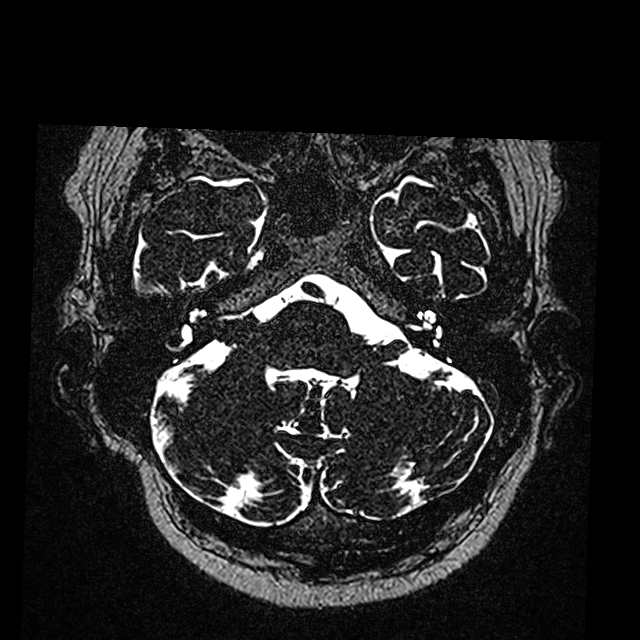
Routine clinical MRI of the inner ear region (axial, 1.5 T), male patient; right side of the patient on the left.
Heavily T2-weighted image, slice 32/72 from the bottom; slice spacing 0.6 mm.
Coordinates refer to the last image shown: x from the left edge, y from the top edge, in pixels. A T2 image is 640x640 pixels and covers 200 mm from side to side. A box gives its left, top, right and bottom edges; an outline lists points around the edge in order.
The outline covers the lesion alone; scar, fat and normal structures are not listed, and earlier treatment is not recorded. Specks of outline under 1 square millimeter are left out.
There is a right-sided vestibular schwannoma (acoustic neuroma), outline [258,320], [252,315], [252,313], [248,313], [241,319], [218,320], [216,318], [198,318], [195,327], [206,328], [208,332], [216,335], [218,340], [225,340], [228,344], [243,344], [255,337], [258,331]. It measures 20 x 10 mm on this slice (longest diameter and the width at right angles to it). It is darker than the cerebrospinal fluid.
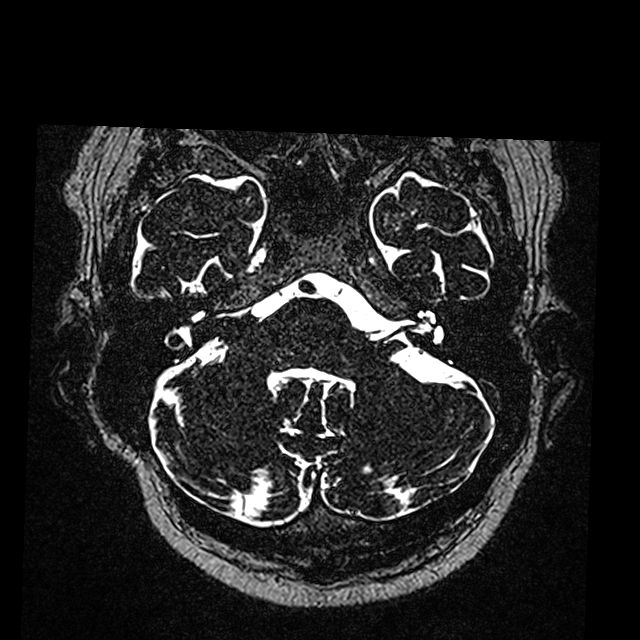
Slice 34 of 72, 1.2 mm higher.
Schwannoma, outline [256,316], [246,313], [242,317], [226,316], [222,318], [203,318], [197,322], [195,329], [206,336], [212,336], [224,343], [233,344], [243,334], [251,329], [256,321]. It measures 19 x 9.8 mm on this slice (longest diameter and the width at right angles to it).
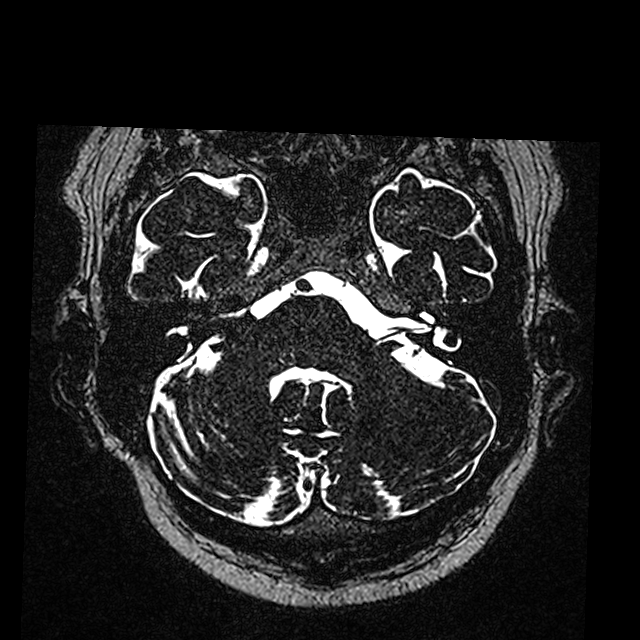
Slice 36 of 72, 1.2 mm higher.
Schwannoma, outline [255,317], [253,317], [249,312], [245,313], [245,315], [241,318], [226,319], [224,317], [214,315], [203,322], [203,327], [209,332], [223,335], [231,346], [234,346], [244,340], [247,333], [250,331], [253,322], [255,321]. It measures 16 x 11 mm on this slice (longest diameter and the width at right angles to it).
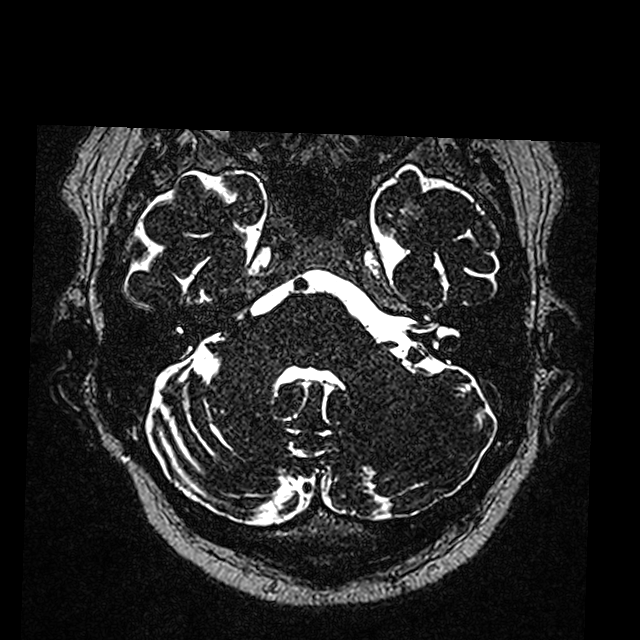
Slice 38 of 72, 1.2 mm higher.
Schwannoma, outline [256,317], [252,316], [251,313], [248,313], [242,319], [229,320], [227,325], [224,327], [224,332], [226,334], [232,335], [236,331], [246,330], [254,325], [254,323], [256,321]. It measures 11 x 5 mm on this slice (longest diameter and the width at right angles to it).
Largest axial size 20 x 10 mm, craniocaudal extent 16 mm, volume 0.86 cm³ (from the T2 outlines on all slices).